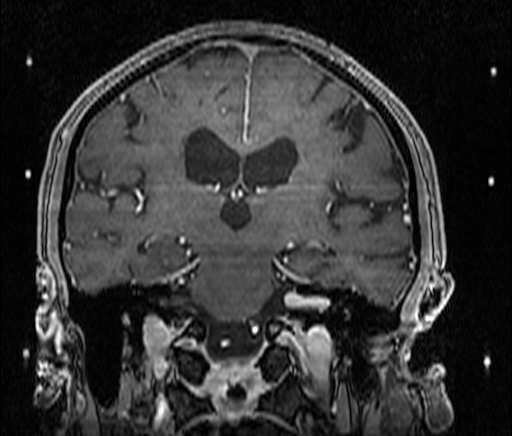
Stereotactic planning MRI (3 T), 83-year-old male patient, reformatted in the coronal plane from axial slices. Superior is up; the patient's left is on the viewer's right.
Coronal view, post-gadolinium T1-weighted.
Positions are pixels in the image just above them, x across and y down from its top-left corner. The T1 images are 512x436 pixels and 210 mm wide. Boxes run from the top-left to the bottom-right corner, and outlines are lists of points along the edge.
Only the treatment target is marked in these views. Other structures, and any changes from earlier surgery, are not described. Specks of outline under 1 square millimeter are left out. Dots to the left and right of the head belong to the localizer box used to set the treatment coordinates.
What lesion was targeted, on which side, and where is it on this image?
Vestibular schwannoma on the left, box x1=285, y1=291, x2=330, y2=310. It measures 18 mm from side to side and 7.8 mm from top to bottom in this plane. It enhances and is brighter than brain.
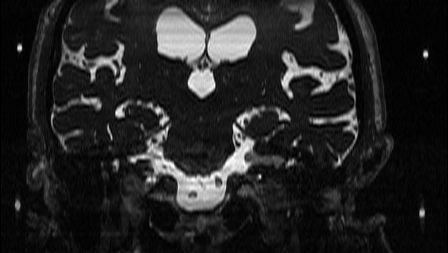
The same plane, high-resolution T2-weighted (CISS).
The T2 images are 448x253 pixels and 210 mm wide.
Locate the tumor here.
Schwannoma, box x1=245, y1=151, x2=284, y2=166. It measures 18 mm from side to side and 7 mm from top to bottom in this plane. It is darker than the cerebrospinal fluid.
From the outlines on all axial T1 slices, the tumor spans 20 mm from side to side, 14 mm from front to back and 10 mm from bottom to top; its volume is 0.96 cm³.